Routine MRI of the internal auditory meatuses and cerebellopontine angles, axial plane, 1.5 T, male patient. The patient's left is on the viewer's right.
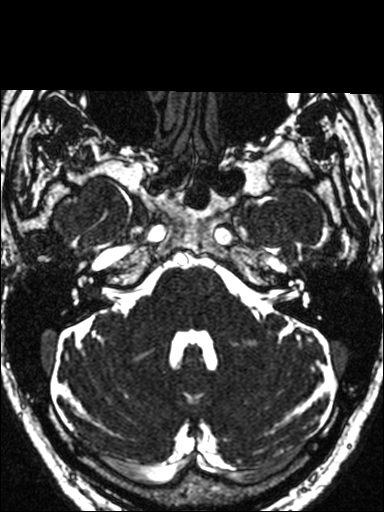
CISS, slice 30 of 64 (counted upward, 0.7 mm apart).
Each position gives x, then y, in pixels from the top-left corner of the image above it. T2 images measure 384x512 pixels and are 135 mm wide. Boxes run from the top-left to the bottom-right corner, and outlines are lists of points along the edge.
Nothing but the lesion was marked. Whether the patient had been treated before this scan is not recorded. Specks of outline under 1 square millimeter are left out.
Right acoustic neuroma (vestibular schwannoma): box left=83, top=283, right=102, bottom=298. It measures 8.4 x 4.7 mm on this slice (longest diameter and the width at right angles to it).
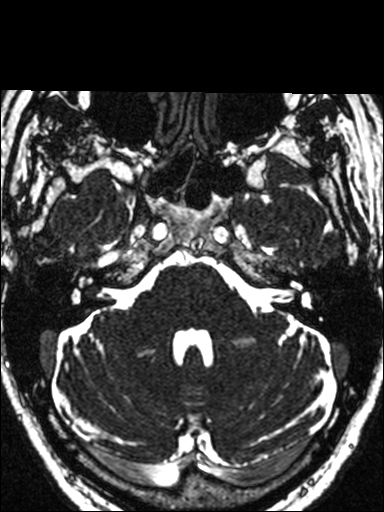
Slice 32 of 64, 1.4 mm higher.
Schwannoma, box left=83, top=285, right=101, bottom=298. It measures 6.4 x 5.2 mm on this slice (longest diameter and the width at right angles to it).
Right acoustic neuroma (vestibular schwannoma), 8.4 x 4.7 mm at its widest on T2, 3.5 mm craniocaudally; volume 0.07 cm³.